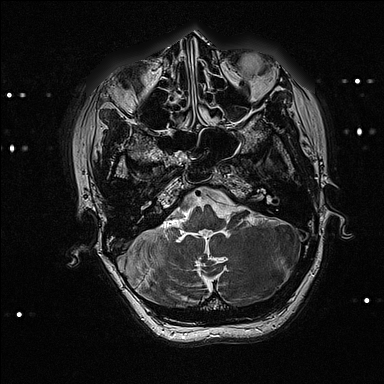
MRI through the posterior fossa, axial plane, 1.5 T. 46-year-old female patient; planning study for stereotactic radiosurgery. Anterior is up and the patient's left is on the viewer's right.
T2-weighted 3D turbo spin-echo, slice 22 of 40 (counted upward, 1.5 mm apart).
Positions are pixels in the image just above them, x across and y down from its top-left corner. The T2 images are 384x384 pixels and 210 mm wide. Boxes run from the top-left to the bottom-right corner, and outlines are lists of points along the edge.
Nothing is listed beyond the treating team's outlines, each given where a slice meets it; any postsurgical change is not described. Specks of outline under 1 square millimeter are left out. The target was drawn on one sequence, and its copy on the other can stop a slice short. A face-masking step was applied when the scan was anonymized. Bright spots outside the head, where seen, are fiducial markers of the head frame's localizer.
There is a right-sided vestibular schwannoma (acoustic neuroma), 2 parts, outline (x=185, y=215), (x=184, y=219), (x=181, y=220), (x=166, y=221), (x=165, y=219), (x=176, y=209); box x1=155, y1=207, x2=162, y2=213.
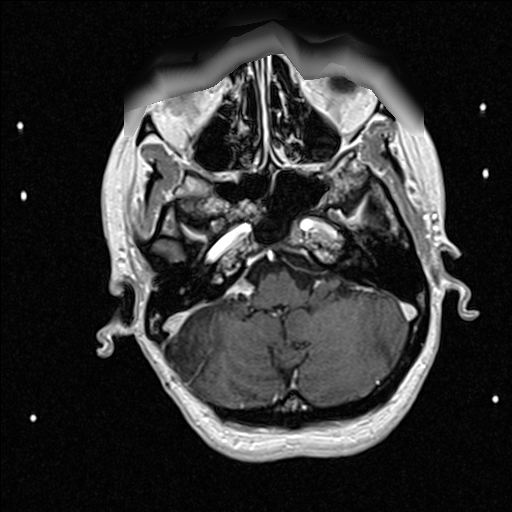
Contrast-enhanced T1-weighted 3D gradient-echo image at about the same level (slice 34 of 120).
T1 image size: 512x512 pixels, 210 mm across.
The tumor on this image: 2 parts, outline (x=253, y=286), (x=253, y=290), (x=250, y=292), (x=230, y=294), (x=228, y=291), (x=239, y=279), (x=242, y=278), (x=244, y=279); box x1=215, y1=275, x2=223, y2=283. It enhances and is brighter than brain. This slice clips the lower edge of the tumor.
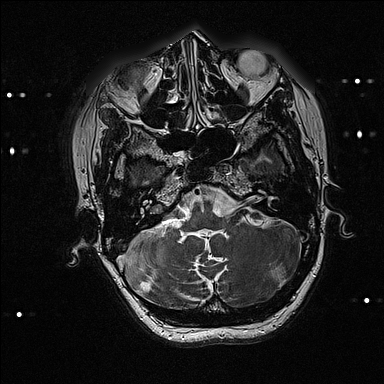
Slice 23 of 40, T2-weighted 3D turbo spin-echo.
The tumor on this image: outline (x=185, y=214), (x=184, y=219), (x=179, y=221), (x=169, y=220), (x=166, y=219), (x=164, y=219), (x=161, y=218), (x=162, y=216), (x=161, y=215), (x=163, y=213), (x=163, y=212), (x=171, y=207), (x=181, y=209). It measures 13 x 8.2 mm on this slice (longest diameter and the width at right angles to it). Compared with the bright fluid it appears gray.
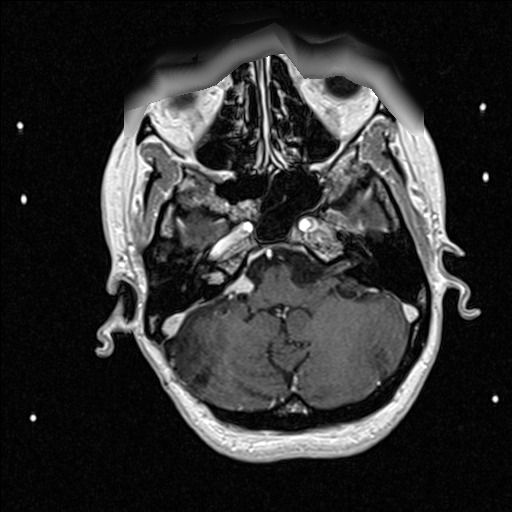
Contrast-enhanced T1-weighted 3D gradient-echo image at about the same level (slice 35 of 120).
The tumor on this image: 2 parts, outline (x=225, y=292), (x=226, y=288), (x=241, y=276), (x=247, y=277), (x=254, y=285), (x=254, y=289), (x=251, y=293), (x=247, y=294), (x=235, y=294), (x=234, y=291), (x=226, y=294); box x1=209, y1=272, x2=224, y2=285. It enhances strongly and fairly evenly.
These levels pass through the lower part of a right vestibular schwannoma (acoustic neuroma) that spans 12 mm from bottom to top.